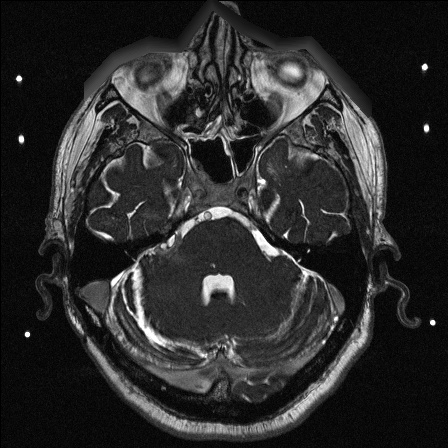
Axial MRI of the head at 1.5 T in a 74-year-old male patient, acquired for Gamma Knife radiosurgery planning. The patient's right is on the left of the image.
High-resolution T2-weighted (CISS) image, slice 32/80 from the bottom; slice spacing 1.5 mm.
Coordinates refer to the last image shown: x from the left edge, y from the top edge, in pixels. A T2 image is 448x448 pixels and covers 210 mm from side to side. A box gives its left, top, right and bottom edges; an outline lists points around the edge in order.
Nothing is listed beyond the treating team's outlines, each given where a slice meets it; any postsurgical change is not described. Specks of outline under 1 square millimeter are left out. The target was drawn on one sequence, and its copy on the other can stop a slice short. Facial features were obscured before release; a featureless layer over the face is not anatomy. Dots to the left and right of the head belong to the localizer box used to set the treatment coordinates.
There is a right-sided acoustic neuroma (vestibular schwannoma), box x1=156, y1=234, x2=180, y2=257. On this slice it is 13 mm along its longest axis and 8.6 mm across.
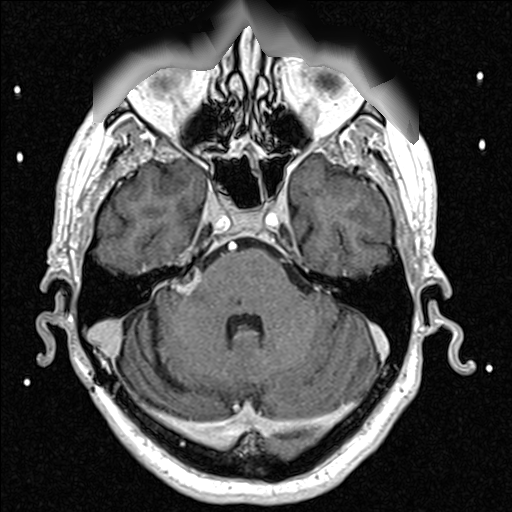
Post-gadolinium T1-weighted image at about the same level (slice 38 of 120).
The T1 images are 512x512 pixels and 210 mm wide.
Tumor: box x1=172, y1=268, x2=202, y2=296. On this slice it is 13 mm along its longest axis and 9.2 mm across. The enhancement is patchy, and part of the lesion stays darker.
This level passes through the upper part of the tumor, which is 20 mm tall in all.